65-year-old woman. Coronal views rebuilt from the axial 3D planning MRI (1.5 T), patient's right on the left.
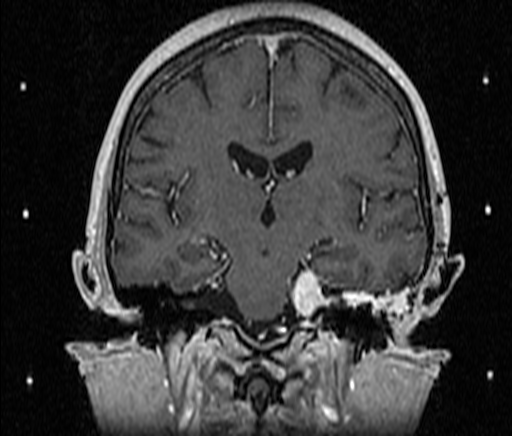
T1-weighted with contrast, coronal plane 1 of 3, front to back.
FINDINGS:
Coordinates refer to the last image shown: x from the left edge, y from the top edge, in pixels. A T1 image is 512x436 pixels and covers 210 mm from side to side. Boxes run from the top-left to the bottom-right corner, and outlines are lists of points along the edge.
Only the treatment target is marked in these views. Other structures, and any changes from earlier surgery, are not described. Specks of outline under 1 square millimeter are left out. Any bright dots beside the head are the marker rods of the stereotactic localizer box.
There is a left-sided vestibular schwannoma, box {"left": 291, "top": 272, "right": 332, "bottom": 317}. It measures 17 mm from side to side and 18 mm from top to bottom in this plane. The lesion enhances fairly homogeneously.
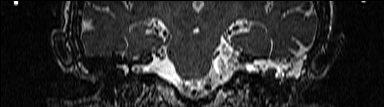
The same plane, high-resolution T2-weighted.
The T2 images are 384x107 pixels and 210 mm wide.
Schwannoma, box {"left": 215, "top": 46, "right": 246, "bottom": 79}. It measures 17 mm from side to side and 18 mm from top to bottom in this plane.
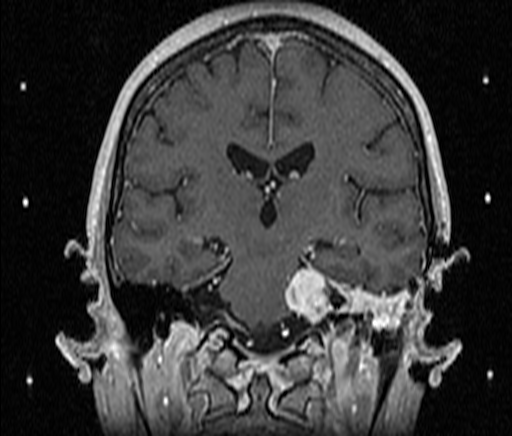
T1-weighted with contrast, coronal plane 2 of 3, front to back.
Schwannoma, box {"left": 285, "top": 269, "right": 332, "bottom": 324}. It measures 19 mm from side to side and 23 mm from top to bottom in this plane. It enhances and is brighter than brain.
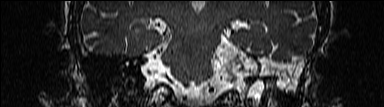
The same plane, high-resolution T2-weighted.
Schwannoma, box {"left": 211, "top": 43, "right": 246, "bottom": 84}. It measures 19 mm from side to side and 22 mm from top to bottom in this plane.
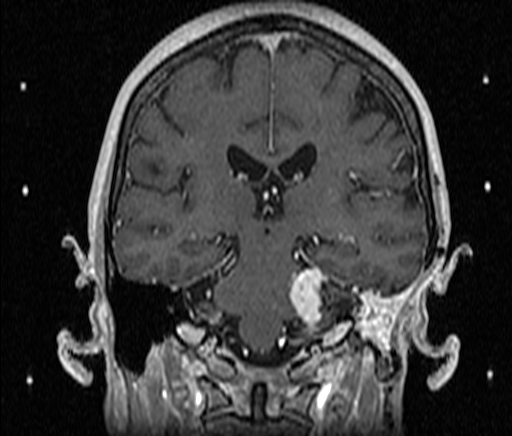
T1-weighted with contrast, coronal plane 3 of 3, front to back.
Schwannoma, box {"left": 289, "top": 270, "right": 322, "bottom": 328}. It measures 14 mm from side to side and 24 mm from top to bottom in this plane. Enhancement is strong and mostly uniform.
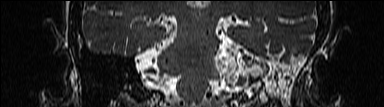
The same plane, high-resolution T2-weighted.
Schwannoma, box {"left": 214, "top": 44, "right": 238, "bottom": 87}. It measures 13 mm from side to side and 24 mm from top to bottom in this plane.
Impression:
From the outlines on all axial T1 slices, the tumor spans 20 mm from side to side, 19 mm from front to back and 24 mm from bottom to top; its volume is 3.3 cm³.